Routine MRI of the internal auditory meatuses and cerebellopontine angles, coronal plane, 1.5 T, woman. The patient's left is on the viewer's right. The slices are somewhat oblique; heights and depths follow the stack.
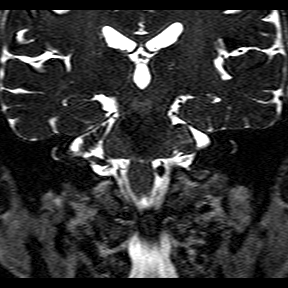
T2-weighted 3D DRIVE, slice 33 of 45 (counted from the front, 0.7 mm apart).
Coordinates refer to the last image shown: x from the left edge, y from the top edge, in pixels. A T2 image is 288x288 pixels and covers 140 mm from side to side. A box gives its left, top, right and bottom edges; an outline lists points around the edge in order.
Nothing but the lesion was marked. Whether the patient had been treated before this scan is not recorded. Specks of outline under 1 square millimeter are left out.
Acoustic neuroma (vestibular schwannoma) on the left, outline (172, 127), (172, 130), (167, 132), (172, 140), (170, 145), (171, 147), (175, 147), (184, 153), (192, 153), (196, 150), (196, 143), (192, 137), (191, 131), (188, 130), (186, 126), (177, 124). On this slice it is 16 mm along its longest axis and 12 mm across. Compared with the bright fluid it appears gray.
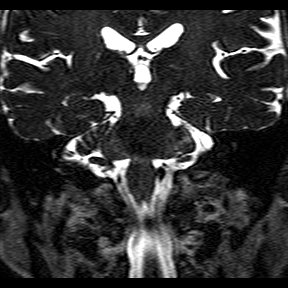
1.4 mm further back: slice 35/45.
Tumor: outline (169, 132), (169, 134), (172, 135), (172, 138), (174, 138), (174, 143), (170, 146), (177, 147), (181, 151), (185, 151), (185, 153), (194, 151), (194, 141), (190, 136), (189, 131), (185, 128), (176, 127), (175, 130). On this slice it is 15 mm along its longest axis and 11 mm across. Compared with the bright fluid it appears gray.
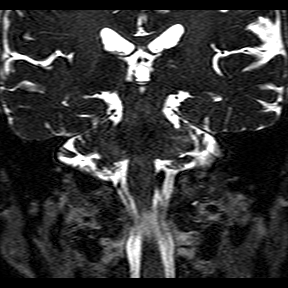
1.4 mm further back: slice 37/45.
Tumor: outline (172, 133), (176, 134), (178, 138), (178, 142), (174, 143), (172, 146), (179, 147), (183, 151), (192, 151), (194, 149), (194, 145), (192, 144), (192, 142), (190, 142), (190, 137), (187, 137), (187, 133), (185, 133), (185, 131), (175, 131). On this slice it is 13 mm along its longest axis and 9.5 mm across.
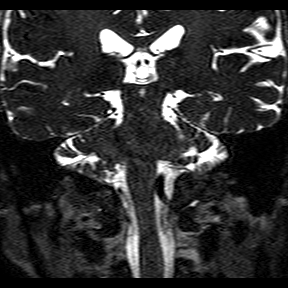
1.4 mm further back: slice 39/45.
Tumor: box [176, 142, 190, 148]. On this slice it is 6.8 mm along its longest axis and 5.1 mm across.
These levels pass through the back part of the tumor, which measures 17 mm from front to back in all.